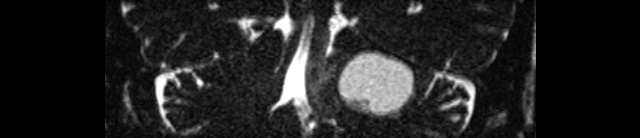
Routine clinical MRI of the inner ear region (coronal, 1.5 T), man; right side of the patient on the left. The slices were reformatted from a 3D acquisition.
Slice 79 of 100, heavily T2-weighted (0.4 mm spacing, numbered from anterior to posterior).
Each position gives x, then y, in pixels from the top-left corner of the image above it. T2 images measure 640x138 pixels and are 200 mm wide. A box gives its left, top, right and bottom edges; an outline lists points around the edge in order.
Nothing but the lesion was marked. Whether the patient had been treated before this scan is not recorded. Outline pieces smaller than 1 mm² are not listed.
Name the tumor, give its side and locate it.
Left acoustic neuroma (vestibular schwannoma): box {"left": 335, "top": 49, "right": 417, "bottom": 118}. Longest in-plane diameter 26 mm, perpendicular width 21 mm. It is darker than the cerebrospinal fluid.
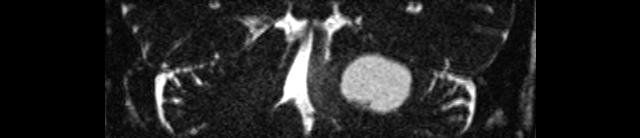
Slice 82 of 100.
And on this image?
The tumor on this image: box {"left": 337, "top": 50, "right": 415, "bottom": 114}. Longest in-plane diameter 24 mm, perpendicular width 21 mm.
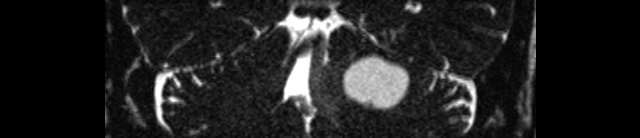
Slice 85 of 100.
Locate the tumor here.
The tumor on this image: box {"left": 339, "top": 53, "right": 412, "bottom": 113}. Longest in-plane diameter 23 mm, perpendicular width 19 mm.
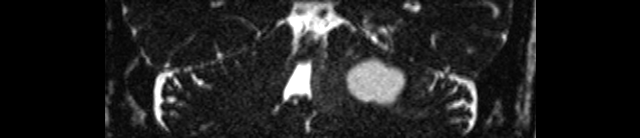
Slice 88 of 100.
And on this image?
The tumor on this image: box {"left": 342, "top": 55, "right": 409, "bottom": 106}. Longest in-plane diameter 21 mm, perpendicular width 16 mm.
These levels pass through the back part of the tumor, which measures 34 mm from front to back in all.